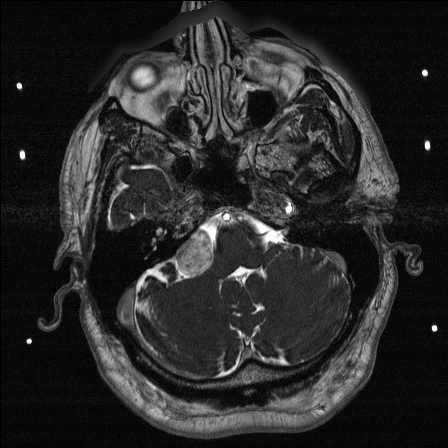
Stereotactic planning MRI (1.5 T), axial, 58-year-old male patient. Standard radiological display.
Slice 20 of 80, CISS (1.5 mm spacing, numbered from below).
FINDINGS:
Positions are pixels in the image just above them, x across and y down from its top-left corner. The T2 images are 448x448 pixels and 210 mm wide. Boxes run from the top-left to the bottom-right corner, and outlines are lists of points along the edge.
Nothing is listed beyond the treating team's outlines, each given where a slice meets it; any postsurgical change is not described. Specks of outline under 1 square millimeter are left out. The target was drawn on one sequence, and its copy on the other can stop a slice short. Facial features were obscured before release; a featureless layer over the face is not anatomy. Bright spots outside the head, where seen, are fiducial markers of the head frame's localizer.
On the patient's right side there is a vestibular schwannoma: box left=176, top=230, right=213, bottom=276. Longest in-plane diameter 23 mm, perpendicular width 16 mm. Its signal is lower than that of CSF on this sequence.
The right cochlea: box left=156, top=228, right=167, bottom=236.
IMPRESSION:
This level passes through the lower part of the tumor, which is 24 mm tall in all.
The shortest distance from the tumor to the cochlea, over all slices, is 1 mm.